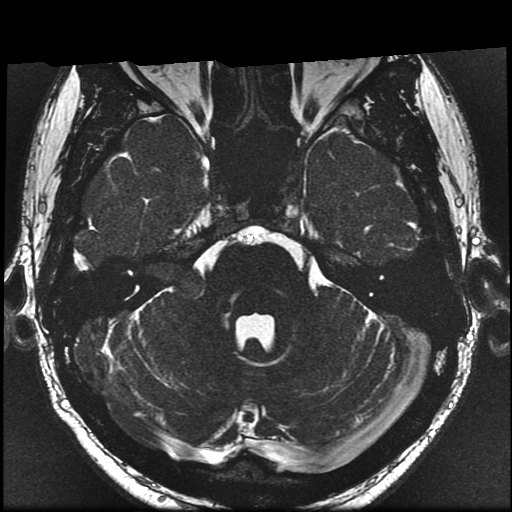
Axial 1.5 T MRI through the temporal bones and posterior fossa of a man; standard radiological display.
High-resolution T2-weighted (FIESTA), slice 28 of 56 (counted upward, 0.5 mm apart).
Findings:
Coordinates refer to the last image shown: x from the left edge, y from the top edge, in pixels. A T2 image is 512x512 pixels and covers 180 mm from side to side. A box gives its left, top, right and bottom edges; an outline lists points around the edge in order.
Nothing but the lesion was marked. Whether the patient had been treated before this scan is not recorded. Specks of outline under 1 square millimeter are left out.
There is a right-sided acoustic neuroma (vestibular schwannoma), box {"x1": 145, "y1": 262, "x2": 205, "y2": 299}. Longest in-plane diameter 23 mm, perpendicular width 11 mm. Compared with the bright fluid it appears gray.
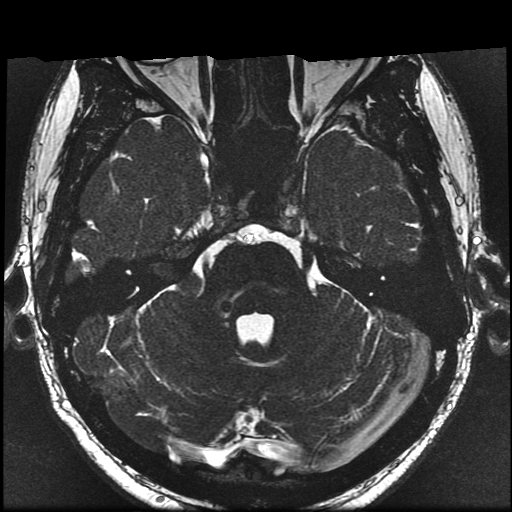
1 mm higher: slice 30/56.
The tumor on this image: 2 parts, box {"x1": 180, "y1": 274, "x2": 201, "y2": 293}; box {"x1": 152, "y1": 263, "x2": 174, "y2": 280}. It is darker than the cerebrospinal fluid.
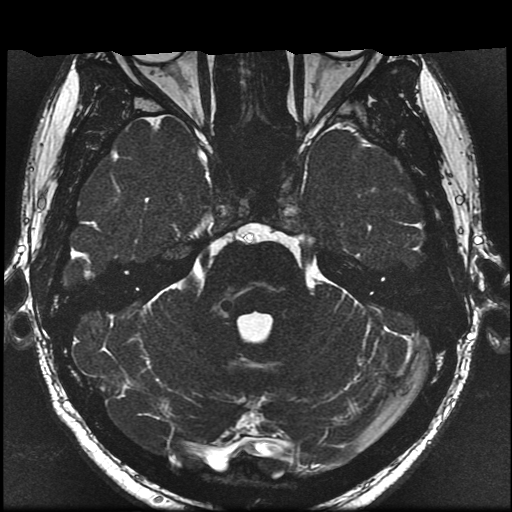
1 mm higher: slice 32/56.
The tumor on this image: box {"x1": 182, "y1": 273, "x2": 202, "y2": 290}. Longest in-plane diameter 8 mm, perpendicular width 6.1 mm.
IMPRESSION:
These levels pass through the upper part of the tumor, which is 12 mm tall in all.